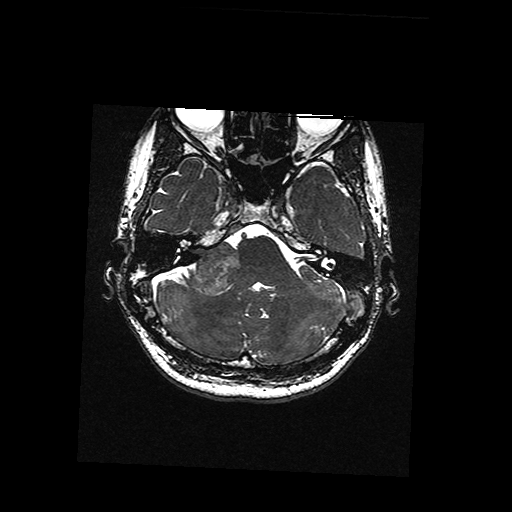
Axial MRI of the internal auditory canals at 1.5 T in a male patient, from routine clinical care. The patient's right is on the left of the image.
Heavily T2-weighted 3D FIESTA image, slice 91/144 from the bottom; slice spacing 0.4 mm.
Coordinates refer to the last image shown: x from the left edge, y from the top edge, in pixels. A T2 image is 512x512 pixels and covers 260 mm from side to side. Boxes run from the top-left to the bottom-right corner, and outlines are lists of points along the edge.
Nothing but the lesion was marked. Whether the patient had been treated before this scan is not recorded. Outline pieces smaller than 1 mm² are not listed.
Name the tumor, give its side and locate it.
Vestibular schwannoma (acoustic neuroma) on the right, box [191, 242, 241, 297]. On this slice it is 29 mm along its longest axis and 29 mm across. Its signal is lower than that of CSF on this sequence.
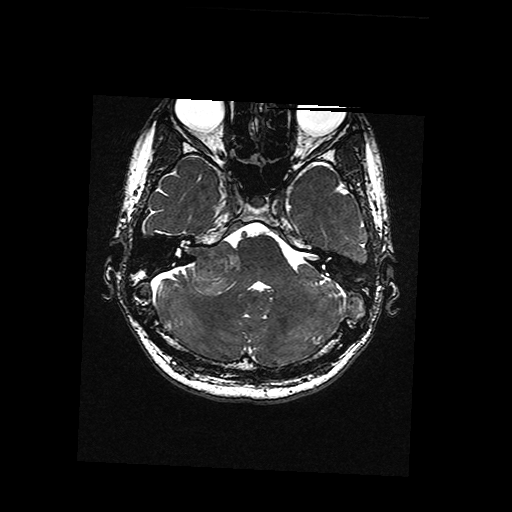
Slice 94 of 144.
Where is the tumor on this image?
Tumor: box [189, 242, 243, 294]. On this slice it is 30 mm along its longest axis and 29 mm across.
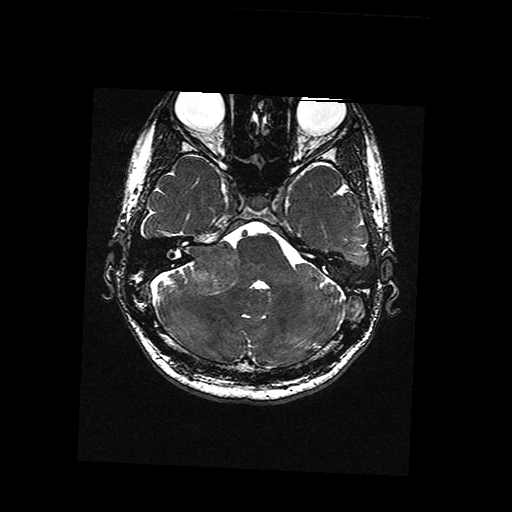
Slice 97 of 144.
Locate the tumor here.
Tumor: box [190, 242, 243, 295]. On this slice it is 30 mm along its longest axis and 30 mm across.
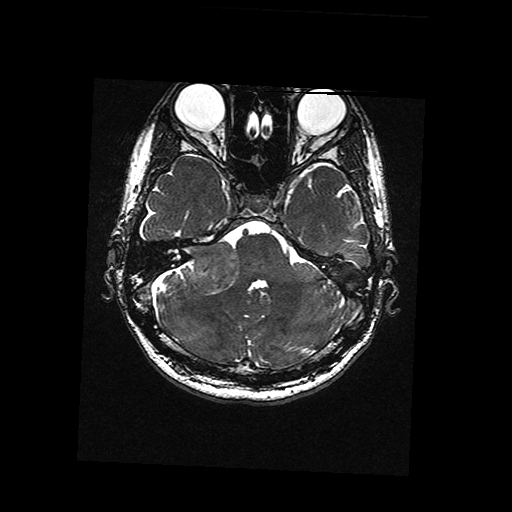
Slice 100 of 144.
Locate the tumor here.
Tumor: box [190, 242, 240, 295]. On this slice it is 30 mm along its longest axis and 28 mm across. It is darker than the cerebrospinal fluid.
These levels pass through the middle part of the tumor, which is 24 mm tall in all.